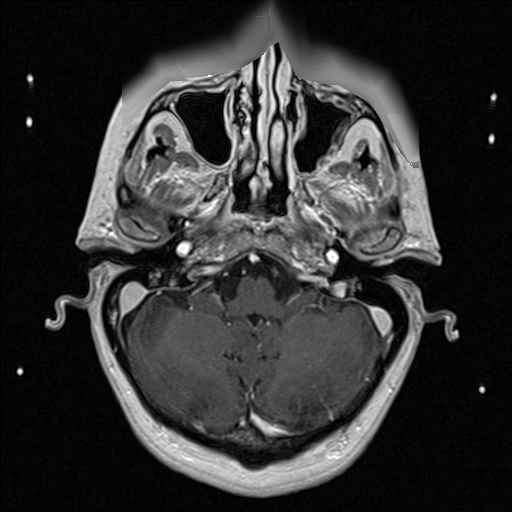
Stereotactic planning MRI (1.5 T), axial, 54-year-old female patient. Standard radiological display.
Contrast-enhanced T1-weighted 3D gradient-echo image, slice 44/120 from the bottom; slice spacing 1.5 mm.
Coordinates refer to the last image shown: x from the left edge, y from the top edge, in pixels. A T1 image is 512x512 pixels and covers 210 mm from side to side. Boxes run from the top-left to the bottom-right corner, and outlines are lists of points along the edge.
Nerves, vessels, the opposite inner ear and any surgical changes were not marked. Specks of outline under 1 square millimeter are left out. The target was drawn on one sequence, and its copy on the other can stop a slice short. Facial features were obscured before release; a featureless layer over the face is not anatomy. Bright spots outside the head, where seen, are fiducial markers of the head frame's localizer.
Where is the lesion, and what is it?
There is a right-sided vestibular schwannoma (acoustic neuroma), box {"x1": 209, "y1": 283, "x2": 212, "y2": 287}. It measures 1.8 x 1.3 mm on this slice (longest diameter and the width at right angles to it). It enhances and is brighter than brain. The tumor's outline begins on this slice and continues upward.
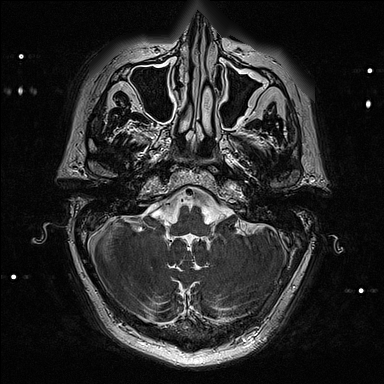
The matching high-resolution T2-weighted slice (5 of 40).
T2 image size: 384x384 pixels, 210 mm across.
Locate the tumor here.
Tumor: box {"x1": 153, "y1": 207, "x2": 160, "y2": 215}. It measures 4.4 x 4 mm on this slice (longest diameter and the width at right angles to it).
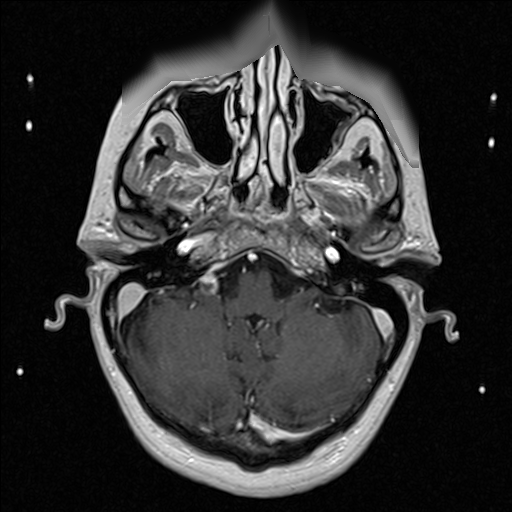
Slice 45 of 120, contrast-enhanced T1-weighted 3D gradient-echo.
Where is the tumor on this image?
Tumor: outline (211 274), (215 277), (218 280), (218 285), (213 292), (205 292), (201 287), (202 280), (205 276), (210 275). It measures 7.6 x 6.8 mm on this slice (longest diameter and the width at right angles to it). A large part of the lesion stays dark after contrast.
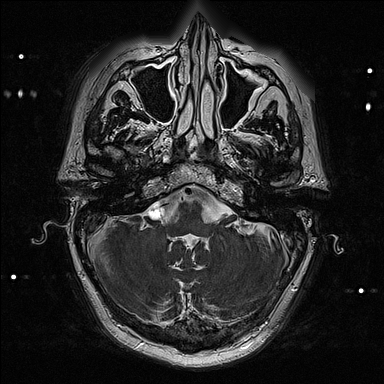
The matching high-resolution T2-weighted slice (6 of 40).
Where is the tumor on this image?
Tumor: outline (164 211), (160 217), (156 218), (151 217), (148 212), (150 206), (156 202), (161 204). It measures 8.9 x 8 mm on this slice (longest diameter and the width at right angles to it).
These levels pass through the lower part of a right vestibular schwannoma (acoustic neuroma) that spans 16 mm from bottom to top.